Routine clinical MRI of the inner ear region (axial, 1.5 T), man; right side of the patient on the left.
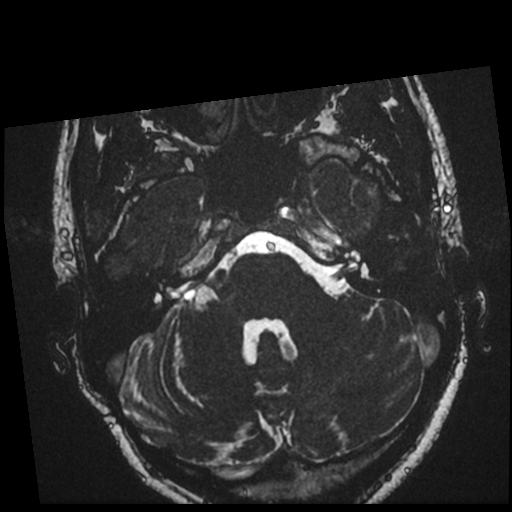
Slice 45 of 84, heavily T2-weighted 3D FIESTA (0.4 mm spacing, numbered from below).
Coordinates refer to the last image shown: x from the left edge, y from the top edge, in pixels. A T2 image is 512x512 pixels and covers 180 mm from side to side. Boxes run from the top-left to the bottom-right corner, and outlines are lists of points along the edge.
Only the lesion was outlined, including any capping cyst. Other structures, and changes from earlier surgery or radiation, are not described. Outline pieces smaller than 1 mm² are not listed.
Right vestibular schwannoma: 2 parts, outline (191, 281), (189, 283), (189, 287), (195, 288), (197, 290), (195, 299), (196, 311), (208, 310), (207, 306), (210, 301), (217, 301), (219, 299), (219, 295), (212, 288), (212, 285), (208, 285), (206, 281), (203, 281), (202, 279); box [212, 269, 226, 286].
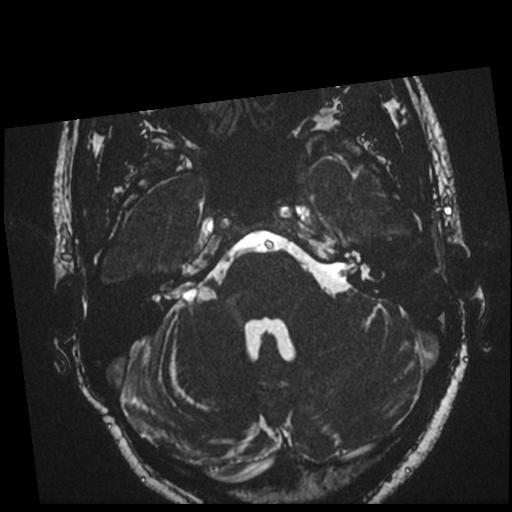
1.2 mm higher: slice 48/84.
The tumor on this image: 2 parts, outline (198, 284), (198, 286), (196, 287), (196, 291), (198, 292), (198, 298), (196, 299), (196, 302), (198, 304), (203, 304), (208, 301), (216, 301), (218, 296), (217, 296), (213, 287), (206, 284), (205, 282); box [220, 270, 224, 274].
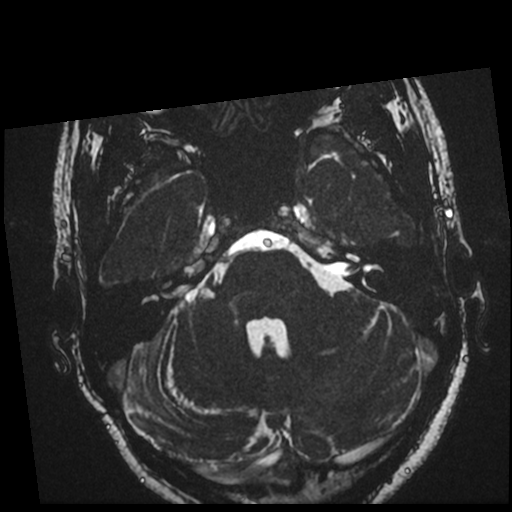
1.2 mm higher: slice 51/84.
The tumor on this image: box [198, 288, 215, 301]. It measures 6.7 x 5.8 mm on this slice (longest diameter and the width at right angles to it).
These levels pass through the upper part of the tumor, which is 15 mm tall in all.